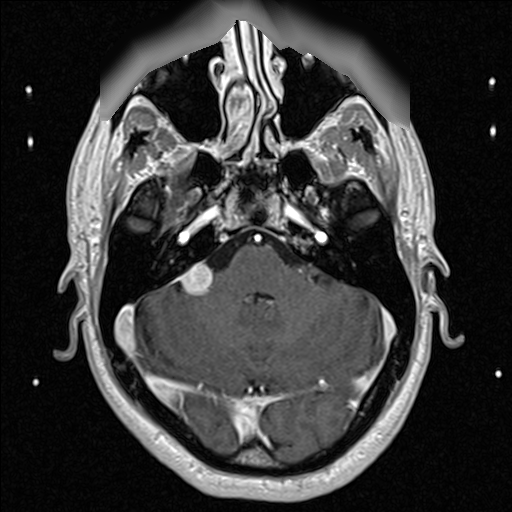
44-year-old male patient. Axial 1.5 T MRI through the skull base and posterior fossa, done to plan Gamma Knife treatment; right side of the patient on the left.
Post-gadolinium T1-weighted, slice 33 of 120 (counted upward, 1.5 mm apart).
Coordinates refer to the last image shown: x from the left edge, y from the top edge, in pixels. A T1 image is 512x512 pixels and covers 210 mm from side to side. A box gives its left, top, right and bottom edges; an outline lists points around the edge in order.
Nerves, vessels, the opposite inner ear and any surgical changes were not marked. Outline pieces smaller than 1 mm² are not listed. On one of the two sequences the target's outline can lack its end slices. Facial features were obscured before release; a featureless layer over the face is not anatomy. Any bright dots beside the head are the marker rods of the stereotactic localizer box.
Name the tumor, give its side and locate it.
Vestibular schwannoma (acoustic neuroma) on the right, outline (x=212, y=281), (x=205, y=293), (x=200, y=295), (x=193, y=295), (x=187, y=292), (x=180, y=281), (x=182, y=275), (x=198, y=263), (x=205, y=264), (x=211, y=270), (x=213, y=276). Longest in-plane diameter 14 mm, perpendicular width 12 mm. The lesion enhances fairly homogeneously.
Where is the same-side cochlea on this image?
The right cochlea: 2 parts, box x1=168, y1=251, x2=174, y2=261; box x1=175, y1=252, x2=179, y2=257.
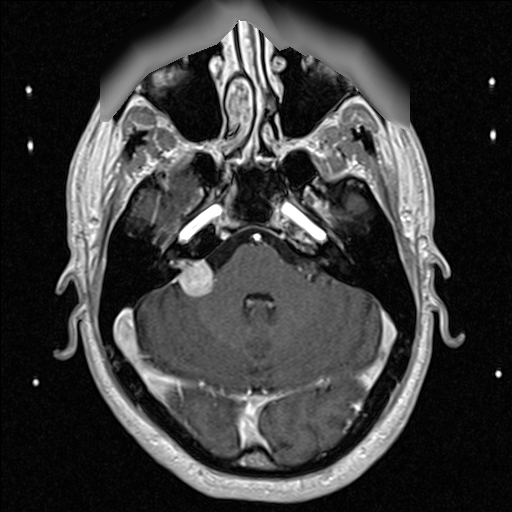
Slice 34 of 120, post-gadolinium T1-weighted.
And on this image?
Schwannoma, outline (x=178, y=264), (x=185, y=260), (x=192, y=262), (x=201, y=260), (x=205, y=262), (x=211, y=270), (x=213, y=276), (x=213, y=283), (x=211, y=291), (x=200, y=296), (x=192, y=296), (x=186, y=293), (x=179, y=281), (x=179, y=276), (x=183, y=271), (x=183, y=269), (x=178, y=267). Longest in-plane diameter 18 mm, perpendicular width 15 mm. It is bright after contrast.
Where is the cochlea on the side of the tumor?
The right cochlea: 2 parts, box x1=166, y1=250, x2=175, y2=260; box x1=175, y1=252, x2=179, y2=256.
These levels pass through the lower part of the tumor, which is 15 mm tall in all.
At their closest over all slices, the outlines of the tumor and the cochlea are 1.5 mm apart.